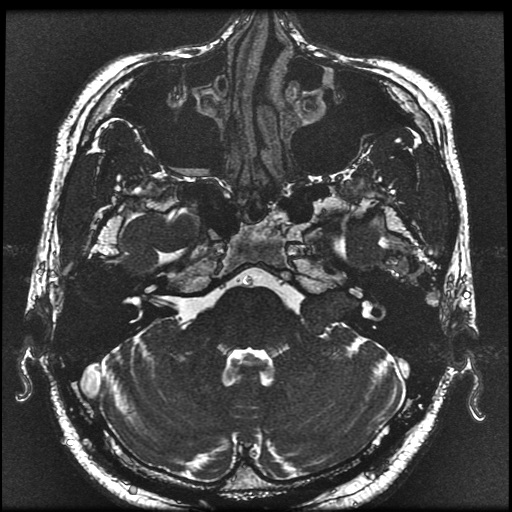
Axial 1.5 T MRI through the temporal bones and posterior fossa of a male patient; standard radiological display.
High-resolution T2-weighted (FIESTA), slice 39 of 64 (counted upward, 0.5 mm apart).
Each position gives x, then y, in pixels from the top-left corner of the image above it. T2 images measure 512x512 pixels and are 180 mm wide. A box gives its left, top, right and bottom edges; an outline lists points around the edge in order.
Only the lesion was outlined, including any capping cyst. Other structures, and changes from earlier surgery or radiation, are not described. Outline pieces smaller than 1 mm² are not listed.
Left vestibular schwannoma: box {"left": 301, "top": 291, "right": 361, "bottom": 334}. On this slice it is 22 mm along its longest axis and 14 mm across. Its signal is lower than that of CSF on this sequence.
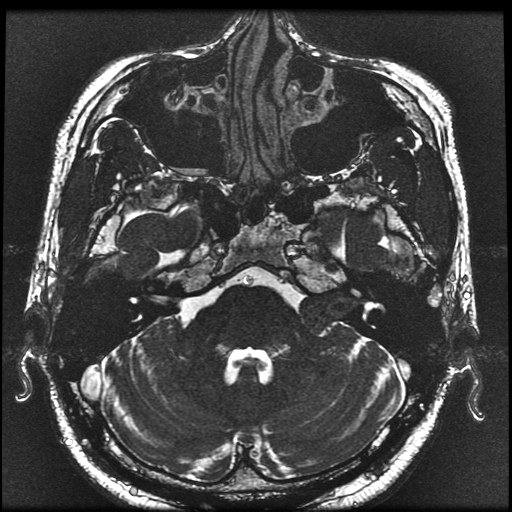
Slice 41 of 64.
Schwannoma, box {"left": 299, "top": 292, "right": 365, "bottom": 332}. On this slice it is 23 mm along its longest axis and 13 mm across. Compared with the bright fluid it appears gray.
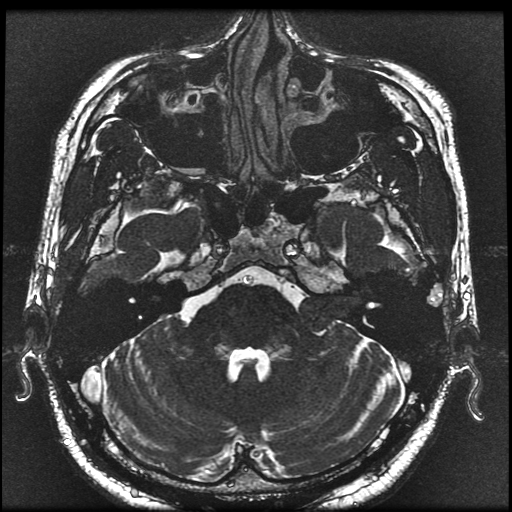
Slice 43 of 64.
Schwannoma, box {"left": 299, "top": 296, "right": 361, "bottom": 331}. On this slice it is 22 mm along its longest axis and 12 mm across.
These levels pass through the middle part of the tumor, which is 12 mm tall in all.